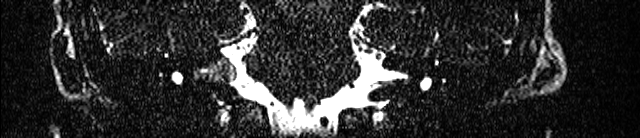
Routine MRI of the internal auditory meatuses and cerebellopontine angles, coronal plane, 1.5 T, male patient. The patient's left is on the viewer's right. These are multiplanar reformats.
Thin-slice T2-weighted, slice 68 of 136 (counted from the front, 0.4 mm apart).
FINDINGS:
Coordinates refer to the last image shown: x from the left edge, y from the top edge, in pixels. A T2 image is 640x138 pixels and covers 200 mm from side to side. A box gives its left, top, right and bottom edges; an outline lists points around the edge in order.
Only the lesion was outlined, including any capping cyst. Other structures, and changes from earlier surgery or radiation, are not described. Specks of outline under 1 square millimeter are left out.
There is a right-sided vestibular schwannoma, box {"left": 197, "top": 58, "right": 236, "bottom": 83}. On this slice it is 12 mm along its longest axis and 9 mm across. Compared with the bright fluid it appears gray.
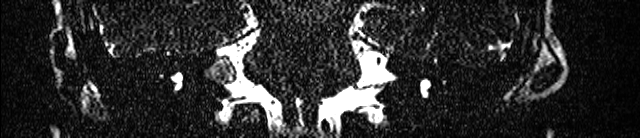
Slice 71 of 136.
Schwannoma, box {"left": 201, "top": 55, "right": 237, "bottom": 84}. On this slice it is 11 mm along its longest axis and 9.4 mm across. Its signal is lower than that of CSF on this sequence.
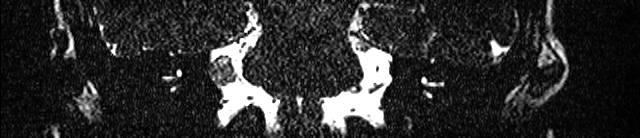
Slice 74 of 136.
Schwannoma, box {"left": 204, "top": 55, "right": 237, "bottom": 85}. On this slice it is 10 mm along its longest axis and 9.6 mm across. Its signal is lower than that of CSF on this sequence.
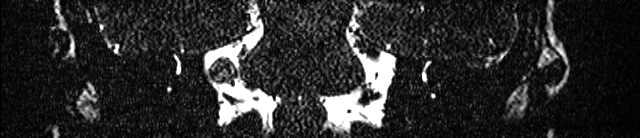
Slice 77 of 136.
Schwannoma, box {"left": 209, "top": 58, "right": 236, "bottom": 84}. On this slice it is 8.9 mm along its longest axis and 8.7 mm across. Its signal is lower than that of CSF on this sequence.
Impression:
These levels pass through the middle part of a right vestibular schwannoma that spans 11 mm from front to back.